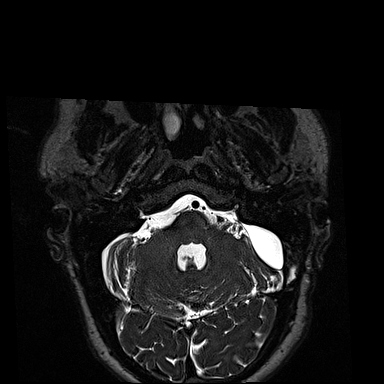
Routine MRI of the internal auditory meatuses and cerebellopontine angles, axial plane, 3 T, male patient. The patient's left is on the viewer's right.
High-resolution T2-weighted (SPACE), slice 9 of 56 (counted upward, 0.6 mm apart).
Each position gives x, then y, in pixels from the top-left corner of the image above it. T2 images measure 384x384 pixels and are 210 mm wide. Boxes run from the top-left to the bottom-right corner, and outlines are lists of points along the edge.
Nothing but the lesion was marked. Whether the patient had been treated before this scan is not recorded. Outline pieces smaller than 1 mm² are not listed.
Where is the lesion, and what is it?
There is a left-sided acoustic neuroma (vestibular schwannoma), box {"left": 217, "top": 216, "right": 224, "bottom": 223}. Longest in-plane diameter 4.3 mm, perpendicular width 3.8 mm.
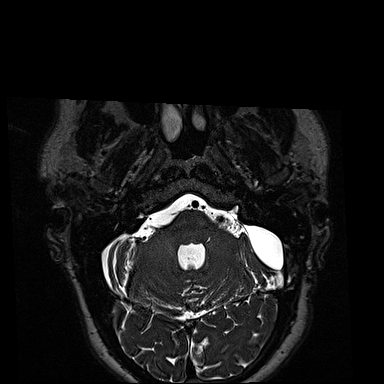
Slice 11 of 56.
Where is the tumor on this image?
Schwannoma, box {"left": 217, "top": 216, "right": 225, "bottom": 223}. Longest in-plane diameter 4.6 mm, perpendicular width 4.2 mm.
These levels pass through the lower part of a left acoustic neuroma (vestibular schwannoma) that spans 14 mm from bottom to top.